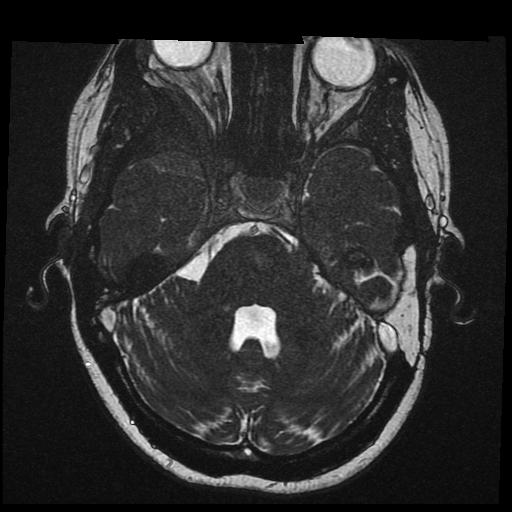
Routine MRI of the internal auditory meatuses and cerebellopontine angles, axial plane, 1.5 T, woman. The patient's left is on the viewer's right.
FIESTA, slice 47 of 64 (counted upward, 0.5 mm apart).
Findings:
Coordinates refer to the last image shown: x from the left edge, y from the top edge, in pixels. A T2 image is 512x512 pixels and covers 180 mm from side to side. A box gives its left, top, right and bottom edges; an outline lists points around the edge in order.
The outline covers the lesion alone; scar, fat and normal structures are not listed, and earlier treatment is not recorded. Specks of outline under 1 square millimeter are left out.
On the patient's left side there is an acoustic neuroma (vestibular schwannoma): outline (300 243), (300 250), (296 254), (291 255), (291 266), (293 271), (298 277), (300 277), (304 281), (307 281), (313 278), (312 263), (310 261), (309 252), (306 246), (303 243). It measures 14 x 7.4 mm on this slice (longest diameter and the width at right angles to it). Compared with the bright fluid it appears gray.
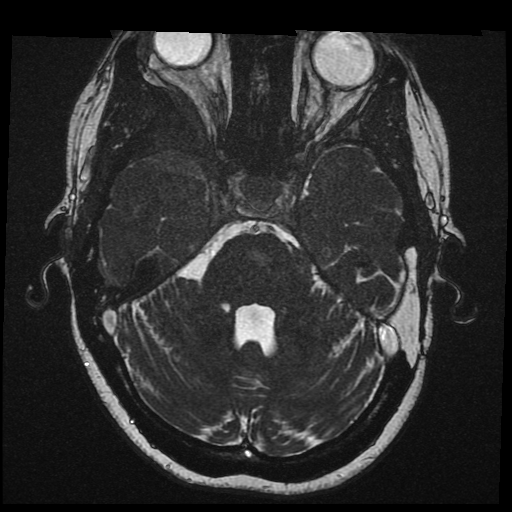
Slice 49 of 64.
The tumor on this image: outline (300 247), (298 250), (295 250), (291 256), (291 264), (295 269), (301 283), (309 290), (311 290), (313 281), (311 277), (310 259), (306 250), (303 247). It measures 16 x 6.9 mm on this slice (longest diameter and the width at right angles to it).
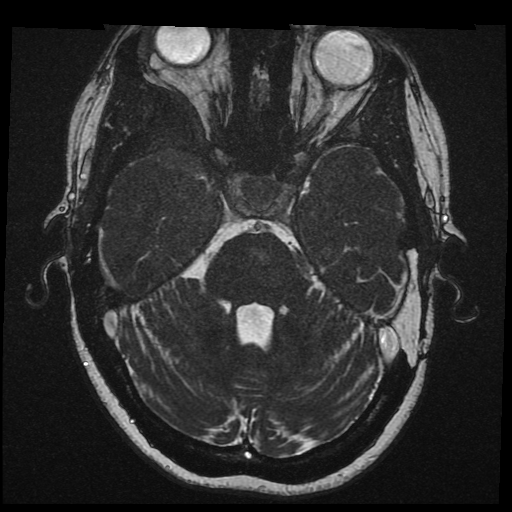
Slice 51 of 64.
The tumor on this image: outline (292 251), (292 257), (299 272), (307 279), (312 280), (310 274), (311 267), (304 254), (300 255). It measures 12 x 5 mm on this slice (longest diameter and the width at right angles to it). Its signal is lower than that of CSF on this sequence.
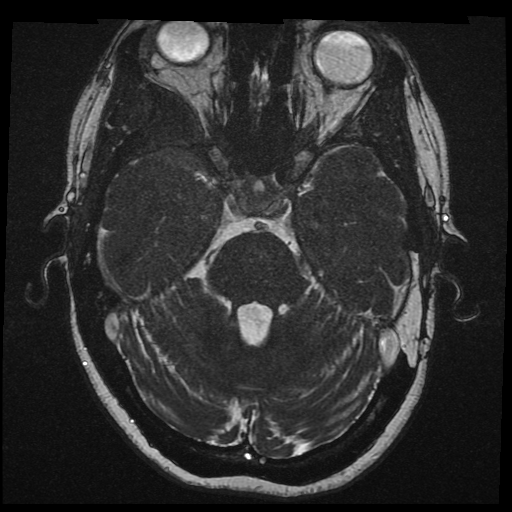
Slice 53 of 64.
The tumor on this image: box {"x1": 298, "y1": 264, "x2": 310, "y2": 279}. It measures 6.2 x 4.4 mm on this slice (longest diameter and the width at right angles to it). This is the highest slice with a tumor outline.
Impression:
These levels pass through the upper part of a left acoustic neuroma (vestibular schwannoma) that spans 18 mm from bottom to top.